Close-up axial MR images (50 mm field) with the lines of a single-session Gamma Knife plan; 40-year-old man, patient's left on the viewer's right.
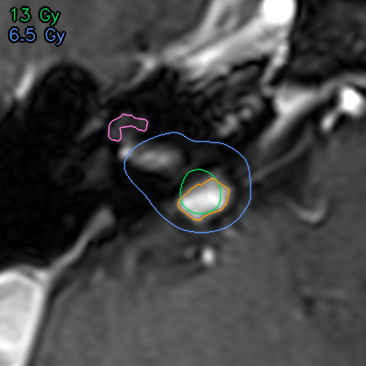
Lower level, post-gadolinium T1-weighted.
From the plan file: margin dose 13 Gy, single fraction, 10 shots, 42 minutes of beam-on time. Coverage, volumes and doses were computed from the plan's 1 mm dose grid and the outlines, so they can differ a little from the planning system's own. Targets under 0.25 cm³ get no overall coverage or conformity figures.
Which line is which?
Orange: the target, a right acoustic neuroma (vestibular schwannoma). Green: the 13 Gy prescription isodose line. Blue: the 6.5 Gy line, half the prescription. The pink line outlines the right cochlea. On this slice about 74% of the target is inside the prescription isodose, and the rest lies outside it. The cochlea lies outside the 6.5 Gy line on this slice.
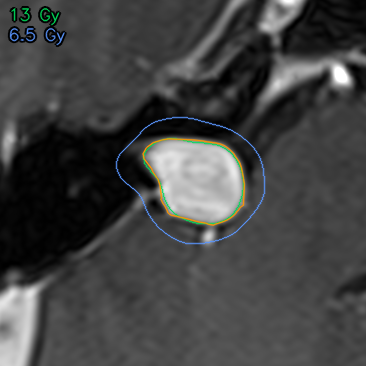
Post-gadolinium T1-weighted, largest cross-section of the target.
On this slice about 96% of the target is inside the prescription isodose.
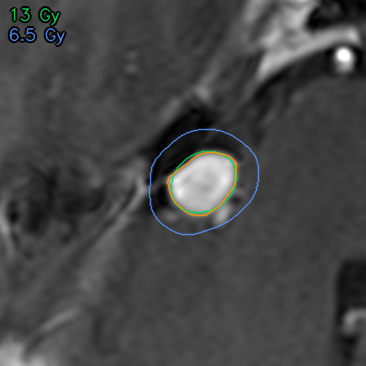
Post-gadolinium T1-weighted, upper part of the target.
On this slice about 95% of the target is inside the prescription isodose.
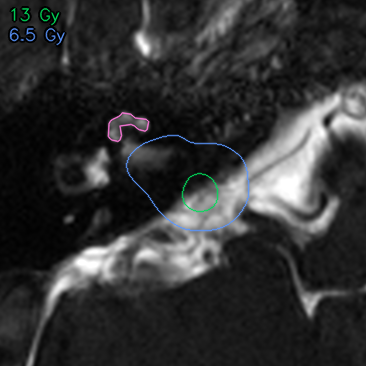
Thin-slice T2-weighted CISS, level of the cochlea.
The cochlea lies outside the 6.5 Gy line on this slice.
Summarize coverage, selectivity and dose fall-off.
The target volume is 0.95 cm³ and the prescription isodose volume is 0.96 cm³. Coverage is about 94% and selectivity about 0.94, for a Paddick conformity index of about 0.88. The gradient index is about 2.7. The maximum dose is about 27 Gy, so the prescription falls on the 48% isodose.
Whole-cochlea dose: mean ~2.4 Gy, maximum ~4.7 Gy.